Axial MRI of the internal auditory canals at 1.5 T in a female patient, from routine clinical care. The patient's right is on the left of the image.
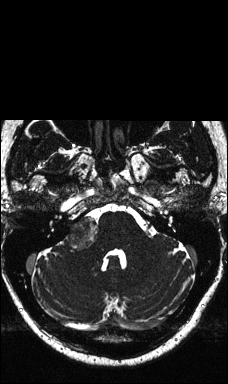
Slice 19 of 48, high-resolution T2-weighted (CISS) (0.6 mm spacing, numbered from below).
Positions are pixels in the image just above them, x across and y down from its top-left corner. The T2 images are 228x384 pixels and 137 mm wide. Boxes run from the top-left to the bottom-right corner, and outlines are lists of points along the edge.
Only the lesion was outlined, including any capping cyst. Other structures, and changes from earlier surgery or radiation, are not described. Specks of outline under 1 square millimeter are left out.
On the patient's right side there is a vestibular schwannoma: outline (94 217), (82 218), (72 225), (69 225), (70 234), (68 244), (75 251), (84 251), (93 246), (100 236), (100 224). On this slice it is 23 mm along its longest axis and 19 mm across. It is darker than the cerebrospinal fluid.
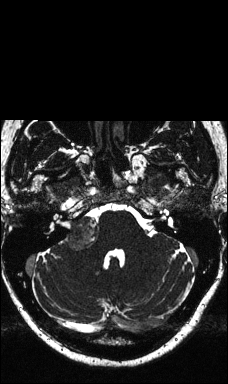
1.2 mm higher: slice 21/48.
Tumor: outline (94 218), (81 217), (71 222), (72 227), (68 235), (68 245), (71 251), (82 252), (89 249), (97 242), (100 237), (100 226). On this slice it is 24 mm along its longest axis and 20 mm across.
These levels pass through the middle part of a right vestibular schwannoma that spans 17 mm from bottom to top.